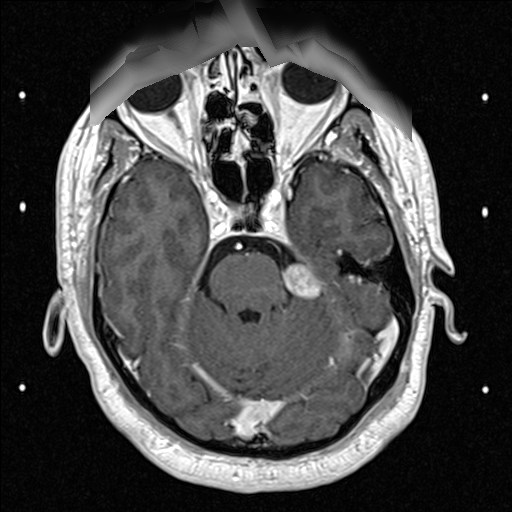
MRI through the posterior fossa, axial plane, 1.5 T. 56-year-old male patient; planning study for stereotactic radiosurgery. Anterior is up and the patient's left is on the viewer's right.
Contrast-enhanced T1-weighted image, slice 39/120 from the bottom; slice spacing 1.5 mm.
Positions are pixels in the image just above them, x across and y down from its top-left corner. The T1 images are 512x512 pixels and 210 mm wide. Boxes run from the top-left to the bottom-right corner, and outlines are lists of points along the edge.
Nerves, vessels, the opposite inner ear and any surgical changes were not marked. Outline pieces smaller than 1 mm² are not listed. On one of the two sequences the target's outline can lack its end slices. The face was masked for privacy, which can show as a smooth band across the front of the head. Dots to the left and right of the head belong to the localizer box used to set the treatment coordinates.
Vestibular schwannoma on the left, outline (288,268), (295,265), (303,265), (308,268), (322,285), (318,296), (313,298), (298,296), (291,292), (285,280). Longest in-plane diameter 17 mm, perpendicular width 12 mm. It enhances strongly and fairly evenly.
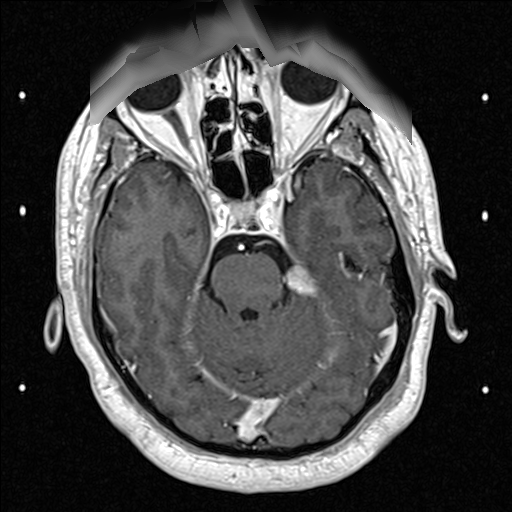
Slice 40 of 120, contrast-enhanced T1-weighted.
Schwannoma, outline (314,294), (313,293), (307,295), (297,291), (290,285), (288,279), (292,270), (296,268), (305,269), (314,280), (317,286), (317,289). Longest in-plane diameter 13 mm, perpendicular width 9 mm. The lesion enhances.
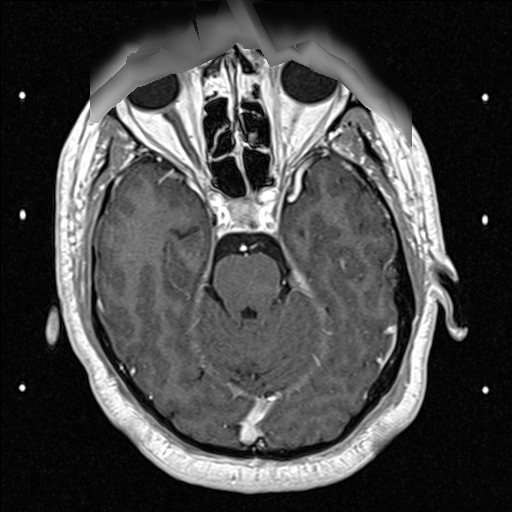
Slice 41 of 120, contrast-enhanced T1-weighted.
Schwannoma, box (x1=294 y1=271 x2=305 y2=287). Longest in-plane diameter 7.4 mm, perpendicular width 3.8 mm. The tumor's outline ends on this slice.
These levels pass through the upper part of the tumor, which is 18 mm tall in all.